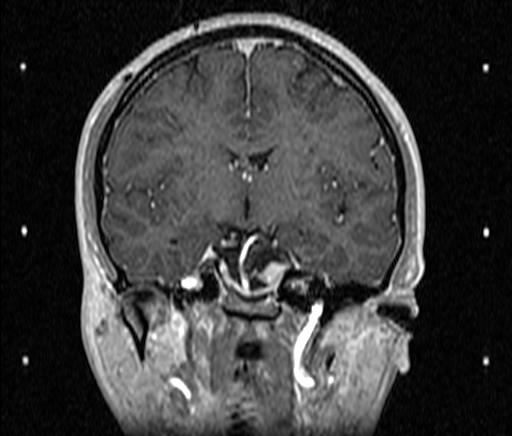
Coronal reformats of a 1.5 T MRI of the head in a 27-year-old female patient, acquired in the axial plane for Gamma Knife radiosurgery planning. The head is up and the patient's right is on the left of the image.
Contrast-enhanced T1-weighted 3D gradient-echo, coronal plane 1 of 3, front to back.
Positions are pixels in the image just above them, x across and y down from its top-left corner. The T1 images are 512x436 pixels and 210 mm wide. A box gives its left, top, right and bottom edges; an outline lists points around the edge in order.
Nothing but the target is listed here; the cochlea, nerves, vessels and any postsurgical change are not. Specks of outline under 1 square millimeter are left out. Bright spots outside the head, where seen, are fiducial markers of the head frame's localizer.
On the patient's left side there is an acoustic neuroma (vestibular schwannoma): box {"left": 259, "top": 263, "right": 289, "bottom": 284}. It measures 12 mm from side to side and 8.6 mm from top to bottom in this plane. The lesion enhances fairly homogeneously.
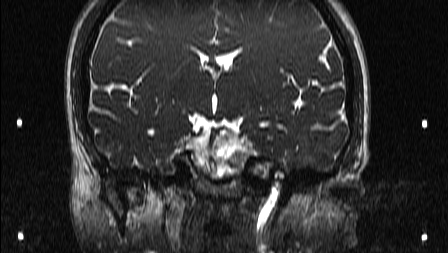
The same plane, thin-slice T2-weighted CISS.
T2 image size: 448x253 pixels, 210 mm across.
Tumor: box {"left": 225, "top": 151, "right": 252, "bottom": 169}. It measures 13 mm from side to side and 8.4 mm from top to bottom in this plane. It is darker than the cerebrospinal fluid.
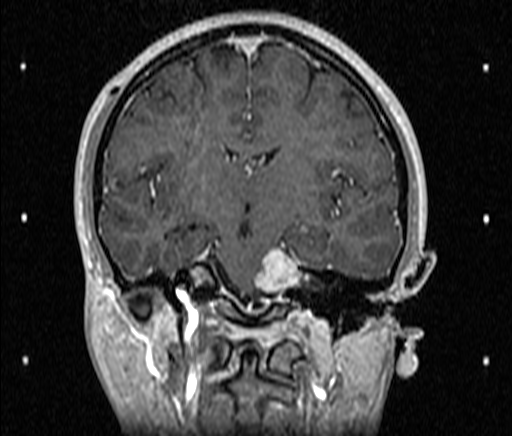
Contrast-enhanced T1-weighted 3D gradient-echo, coronal plane 2 of 3, front to back.
Tumor: box {"left": 255, "top": 248, "right": 309, "bottom": 292}. It measures 22 mm from side to side and 18 mm from top to bottom in this plane. The lesion enhances.
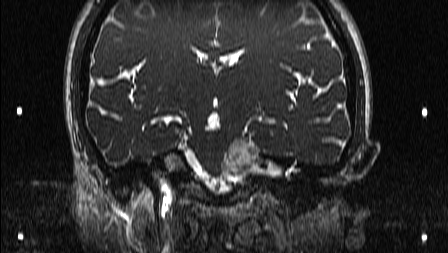
The same plane, thin-slice T2-weighted CISS.
Tumor: box {"left": 222, "top": 137, "right": 269, "bottom": 176}. It measures 22 mm from side to side and 18 mm from top to bottom in this plane.
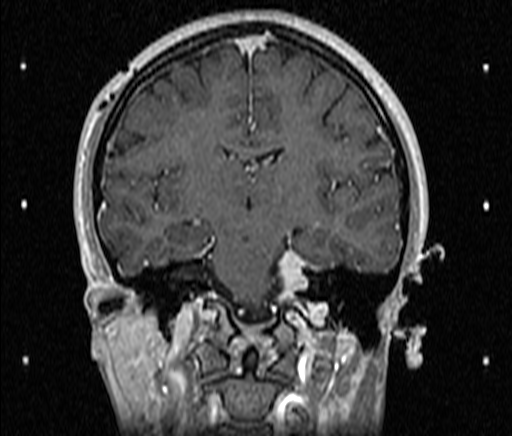
Contrast-enhanced T1-weighted 3D gradient-echo, coronal plane 3 of 3, front to back.
Tumor: box {"left": 278, "top": 251, "right": 308, "bottom": 301}. It measures 12 mm from side to side and 21 mm from top to bottom in this plane.
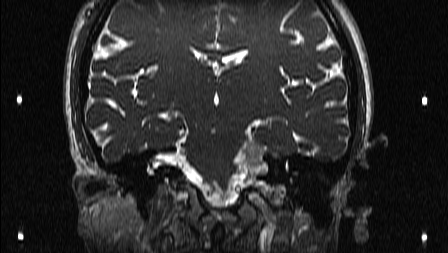
The same plane, thin-slice T2-weighted CISS.
Tumor: box {"left": 242, "top": 140, "right": 268, "bottom": 184}. It measures 12 mm from side to side and 21 mm from top to bottom in this plane.
From the outlines on all axial T1 slices, the tumor spans 23 mm from side to side, 22 mm from front to back and 22 mm from bottom to top; its volume is 2.6 cm³.